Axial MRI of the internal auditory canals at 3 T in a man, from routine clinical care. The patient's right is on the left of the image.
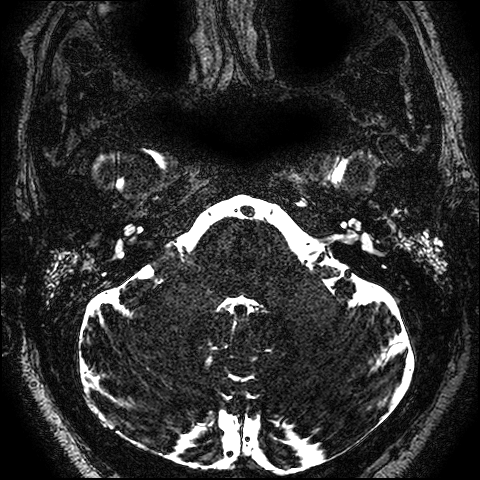
Slice 21 of 45, high-resolution T2-weighted (DRIVE) (0.4 mm spacing, numbered from below).
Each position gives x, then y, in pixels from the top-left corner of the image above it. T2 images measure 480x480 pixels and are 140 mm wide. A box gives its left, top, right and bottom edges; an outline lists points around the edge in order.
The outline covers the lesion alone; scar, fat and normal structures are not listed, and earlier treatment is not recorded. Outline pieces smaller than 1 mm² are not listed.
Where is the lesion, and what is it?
Vestibular schwannoma (acoustic neuroma) on the right, box {"left": 153, "top": 245, "right": 180, "bottom": 279}. It measures 10 x 8.3 mm on this slice (longest diameter and the width at right angles to it). Its signal is lower than that of CSF on this sequence.
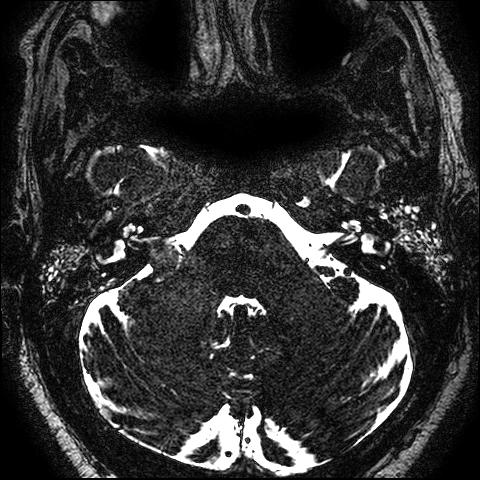
1.2 mm higher: slice 24/45.
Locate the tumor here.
Schwannoma, box {"left": 141, "top": 239, "right": 179, "bottom": 277}. It measures 12 x 10 mm on this slice (longest diameter and the width at right angles to it).
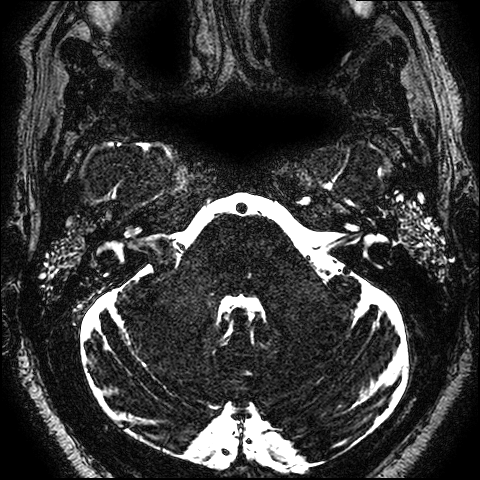
1.2 mm higher: slice 27/45.
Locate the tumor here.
Schwannoma, box {"left": 139, "top": 237, "right": 176, "bottom": 274}. It measures 13 x 10 mm on this slice (longest diameter and the width at right angles to it).
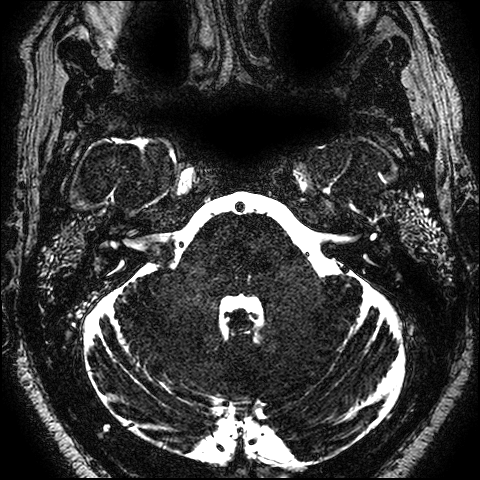
1.2 mm higher: slice 30/45.
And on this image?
Schwannoma, box {"left": 147, "top": 242, "right": 175, "bottom": 266}. It measures 8.8 x 7.6 mm on this slice (longest diameter and the width at right angles to it).
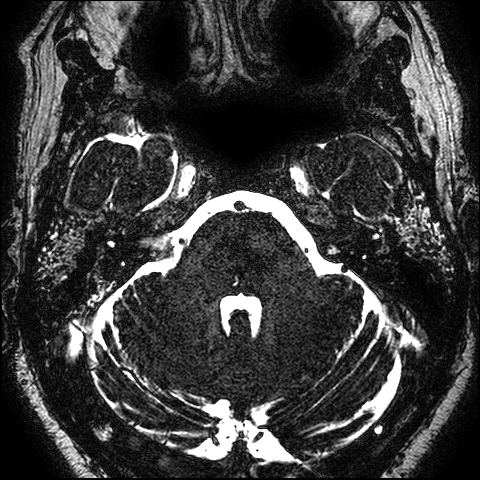
1.2 mm higher: slice 33/45.
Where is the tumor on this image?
Schwannoma, box {"left": 157, "top": 237, "right": 174, "bottom": 260}. It measures 7.8 x 4.6 mm on this slice (longest diameter and the width at right angles to it).
The tumor is at its widest on slice 27: 13 x 10 mm. Over all slices it is 9.2 mm tall, with a volume of 0.44 cm³.